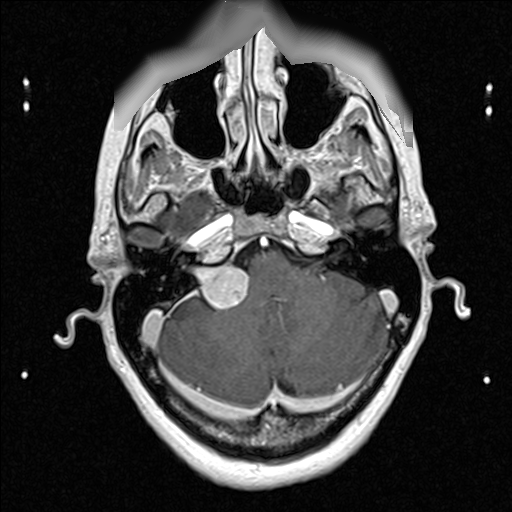
Stereotactic planning MRI (1.5 T), axial, 61-year-old female patient. Standard radiological display.
Contrast-enhanced T1-weighted, slice 31 of 120 (counted upward, 1.5 mm apart).
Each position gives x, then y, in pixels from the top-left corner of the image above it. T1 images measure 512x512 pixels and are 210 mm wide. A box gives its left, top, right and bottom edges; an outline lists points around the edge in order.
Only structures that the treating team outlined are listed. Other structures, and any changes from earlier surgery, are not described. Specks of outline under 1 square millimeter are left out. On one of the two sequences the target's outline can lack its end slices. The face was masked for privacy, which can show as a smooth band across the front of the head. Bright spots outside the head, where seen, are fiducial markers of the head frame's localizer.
There is a right-sided acoustic neuroma (vestibular schwannoma), box {"x1": 195, "y1": 266, "x2": 249, "y2": 309}. It measures 23 x 19 mm on this slice (longest diameter and the width at right angles to it). It enhances strongly and fairly evenly.
Right cochlea: box {"x1": 177, "y1": 256, "x2": 191, "y2": 265}.
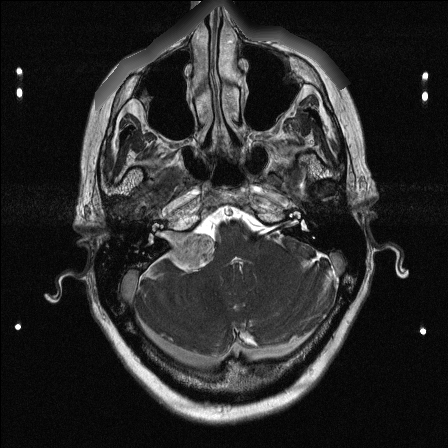
Nearly the same level, high-resolution T2-weighted (CISS), slice 25/80.
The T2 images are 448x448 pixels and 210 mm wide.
Tumor: box {"x1": 167, "y1": 231, "x2": 214, "y2": 270}. It measures 24 x 19 mm on this slice (longest diameter and the width at right angles to it). Compared with the bright fluid it appears gray.
Right cochlea: box {"x1": 152, "y1": 223, "x2": 164, "y2": 231}.
This level passes through the lower part of the tumor, which is 20 mm tall in all.
The shortest distance from the tumor to the cochlea, over all slices, is 2.2 mm.